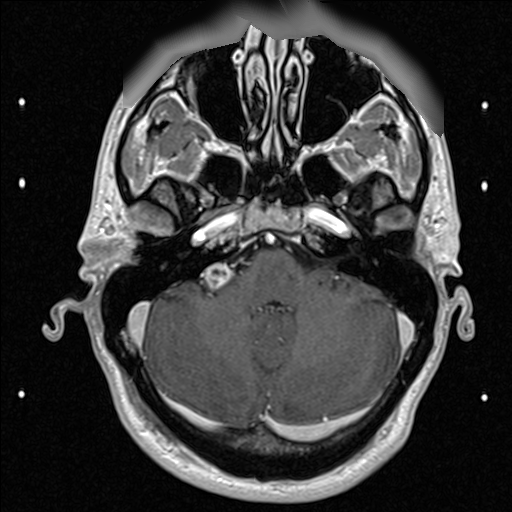
44-year-old male patient. Axial 1.5 T MRI through the skull base and posterior fossa, done to plan Gamma Knife treatment; right side of the patient on the left.
T1-weighted with contrast, slice 41 of 120 (counted upward, 1.5 mm apart).
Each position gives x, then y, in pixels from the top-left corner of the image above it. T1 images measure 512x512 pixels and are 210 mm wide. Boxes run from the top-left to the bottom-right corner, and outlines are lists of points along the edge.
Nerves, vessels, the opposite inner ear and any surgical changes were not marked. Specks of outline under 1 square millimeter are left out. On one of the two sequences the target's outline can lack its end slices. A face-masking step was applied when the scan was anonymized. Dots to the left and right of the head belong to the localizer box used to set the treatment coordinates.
On the patient's right side there is a vestibular schwannoma: box (x1=205 y1=263 x2=233 y2=290). On this slice it is 12 mm along its longest axis and 11 mm across. Enhancement is heterogeneous, with some poorly enhancing parts.
The right cochlea: box (x1=179 y1=251 x2=191 y2=257).
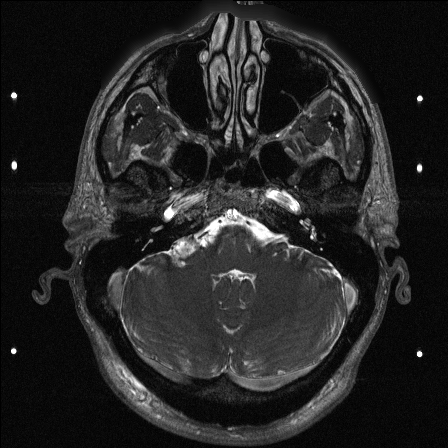
Nearly the same level, heavily T2-weighted 3D CISS, slice 12/80.
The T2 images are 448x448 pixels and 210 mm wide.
The tumor on this image: box (x1=175 y1=237 x2=198 y2=259). On this slice it is 11 mm along its longest axis and 9.9 mm across.
The right cochlea: box (x1=152 y1=226 x2=162 y2=231).
This level passes through the lower part of the tumor, which is 20 mm tall in all.
The shortest distance from the tumor to the cochlea, over all slices, is 3.7 mm.